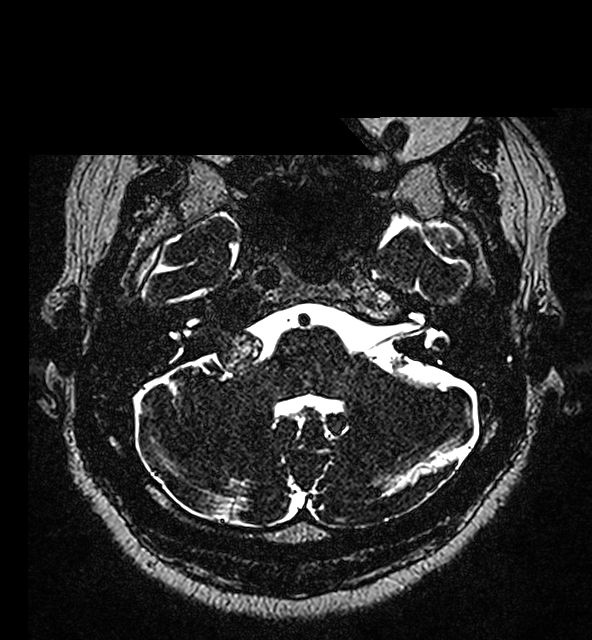
Routine clinical MRI of the inner ear region (axial, 1.5 T), man; right side of the patient on the left.
Heavily T2-weighted image, slice 41/72 from the bottom; slice spacing 0.6 mm.
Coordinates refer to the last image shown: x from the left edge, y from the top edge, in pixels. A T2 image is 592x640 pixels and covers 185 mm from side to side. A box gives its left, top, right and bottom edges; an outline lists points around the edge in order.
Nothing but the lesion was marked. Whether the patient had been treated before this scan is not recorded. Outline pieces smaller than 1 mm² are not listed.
Acoustic neuroma (vestibular schwannoma) on the right, box left=202, top=329, right=264, bottom=372. On this slice it is 20 mm along its longest axis and 14 mm across. Its signal is lower than that of CSF on this sequence.
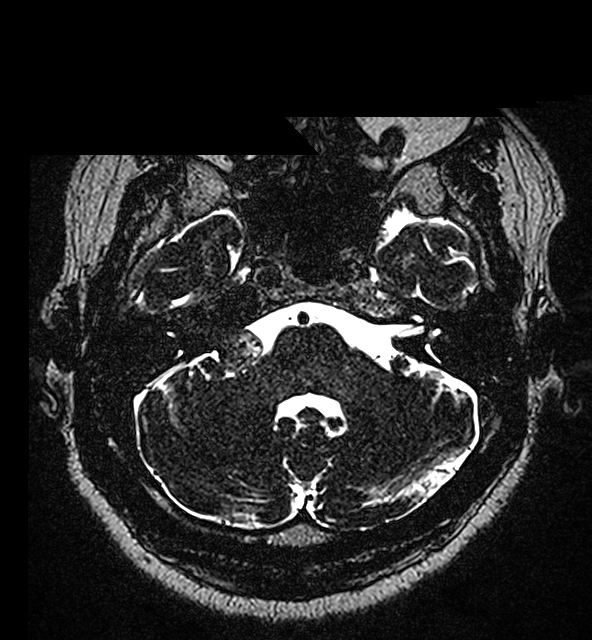
Slice 43 of 72.
Tumor: box left=203, top=326, right=262, bottom=373. On this slice it is 20 mm along its longest axis and 14 mm across.
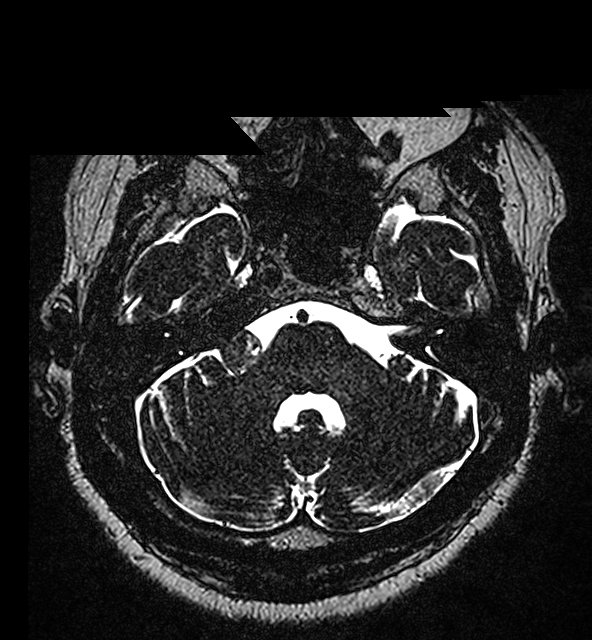
Slice 45 of 72.
Tumor: box left=221, top=328, right=262, bottom=378. On this slice it is 16 mm along its longest axis and 13 mm across. Compared with the bright fluid it appears gray.
These levels pass through the middle part of a right acoustic neuroma (vestibular schwannoma) that spans 13 mm from bottom to top.